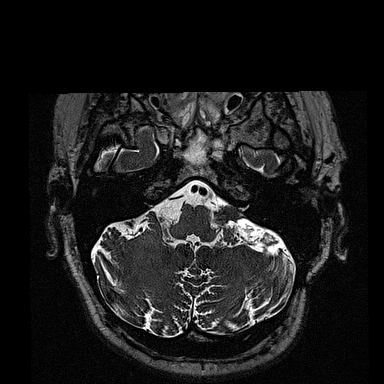
Axial MRI of the internal auditory canals at 3 T in a male patient, from routine clinical care. The patient's right is on the left of the image.
High-resolution T2-weighted (SPACE), slice 18 of 60 (counted upward, 0.5 mm apart).
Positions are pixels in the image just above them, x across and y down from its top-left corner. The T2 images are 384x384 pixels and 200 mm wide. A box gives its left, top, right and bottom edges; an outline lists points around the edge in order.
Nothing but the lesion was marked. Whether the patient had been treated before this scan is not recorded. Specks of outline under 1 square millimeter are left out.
Acoustic neuroma (vestibular schwannoma) on the left, box {"left": 215, "top": 207, "right": 239, "bottom": 224}. On this slice it is 13 mm along its longest axis and 8.5 mm across. It is darker than the cerebrospinal fluid.
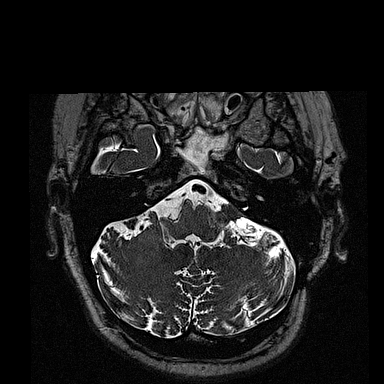
Slice 20 of 60.
Schwannoma, box {"left": 216, "top": 205, "right": 242, "bottom": 224}. On this slice it is 14 mm along its longest axis and 10 mm across.
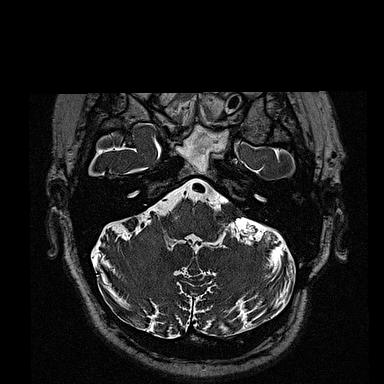
Slice 22 of 60.
Schwannoma, box {"left": 218, "top": 203, "right": 240, "bottom": 224}. On this slice it is 13 mm along its longest axis and 11 mm across.
These levels pass through the lower part of the tumor, which is 21 mm tall in all.